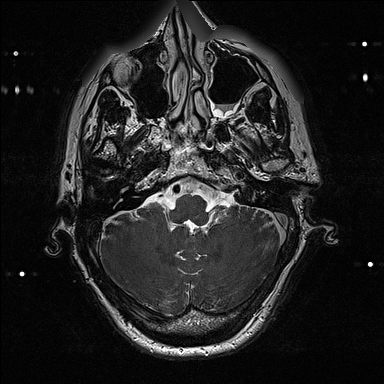
64-year-old woman. Axial 1.5 T MRI through the skull base and posterior fossa, done to plan Gamma Knife treatment; right side of the patient on the left.
T2-weighted 3D turbo spin-echo, slice 11 of 40 (counted upward, 1.5 mm apart).
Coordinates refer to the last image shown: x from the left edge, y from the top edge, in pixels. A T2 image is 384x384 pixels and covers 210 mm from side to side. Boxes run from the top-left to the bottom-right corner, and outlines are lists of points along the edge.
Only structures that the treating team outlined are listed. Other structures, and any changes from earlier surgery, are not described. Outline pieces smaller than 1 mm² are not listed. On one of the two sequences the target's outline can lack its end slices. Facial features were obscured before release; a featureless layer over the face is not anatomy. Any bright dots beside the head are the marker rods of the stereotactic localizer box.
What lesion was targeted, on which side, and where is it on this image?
There is a left-sided acoustic neuroma (vestibular schwannoma), box {"left": 212, "top": 193, "right": 221, "bottom": 201}. Longest in-plane diameter 5.3 mm, perpendicular width 4.4 mm.
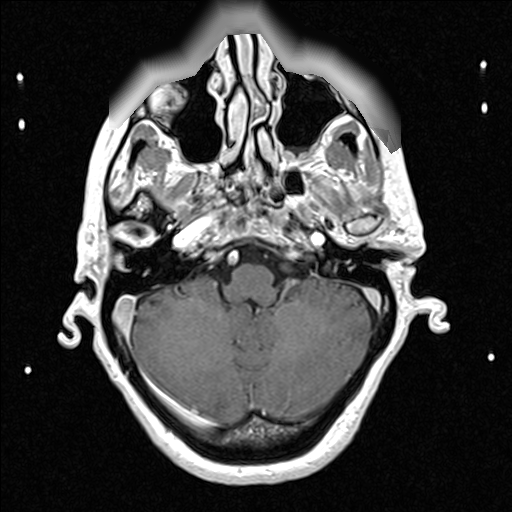
Post-gadolinium T1-weighted image at about the same level (slice 35 of 120).
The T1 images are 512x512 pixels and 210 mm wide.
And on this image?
The tumor on this image: box {"left": 283, "top": 264, "right": 291, "bottom": 271}. Longest in-plane diameter 3.7 mm, perpendicular width 3 mm. This slice clips the lower edge of the tumor.
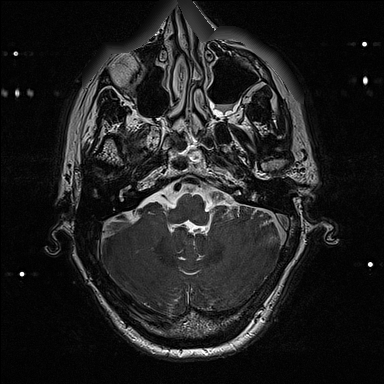
T2-weighted 3D turbo spin-echo, one slice higher (12/40).
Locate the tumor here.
The tumor on this image: box {"left": 208, "top": 191, "right": 228, "bottom": 205}. Longest in-plane diameter 12 mm, perpendicular width 7.6 mm.
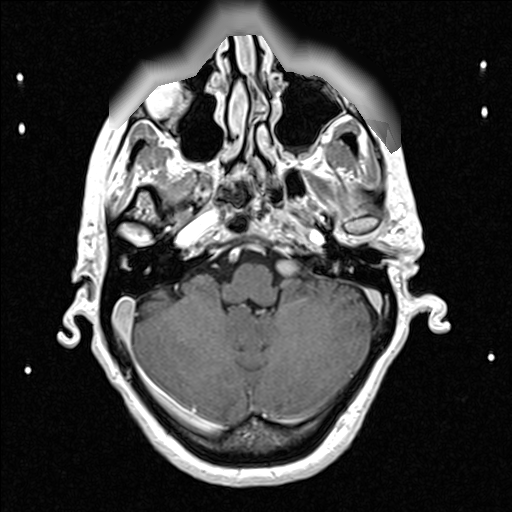
Post-gadolinium T1-weighted image at about the same level (slice 36 of 120).
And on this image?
The tumor on this image: box {"left": 276, "top": 260, "right": 299, "bottom": 277}. Longest in-plane diameter 9.2 mm, perpendicular width 7.1 mm. The lesion enhances fairly homogeneously.
These levels pass through the lower part of the tumor, which is 21 mm tall in all.